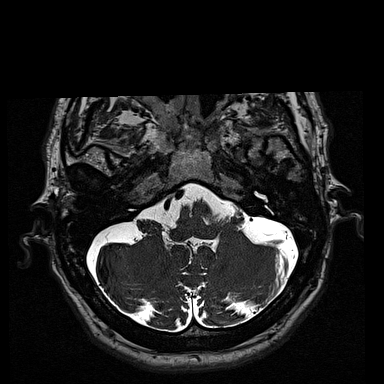
Routine clinical MRI of the inner ear region (axial, 3 T), man; right side of the patient on the left.
High-resolution T2-weighted (SPACE) image, slice 10/60 from the bottom; slice spacing 0.5 mm.
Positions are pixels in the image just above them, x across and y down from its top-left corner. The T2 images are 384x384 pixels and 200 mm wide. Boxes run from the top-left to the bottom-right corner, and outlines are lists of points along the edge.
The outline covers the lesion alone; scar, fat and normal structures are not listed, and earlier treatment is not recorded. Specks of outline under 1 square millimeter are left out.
There is a left-sided acoustic neuroma (vestibular schwannoma), box {"left": 236, "top": 208, "right": 245, "bottom": 218}. It measures 6 x 5 mm on this slice (longest diameter and the width at right angles to it). This slice clips the lower edge of the tumor.
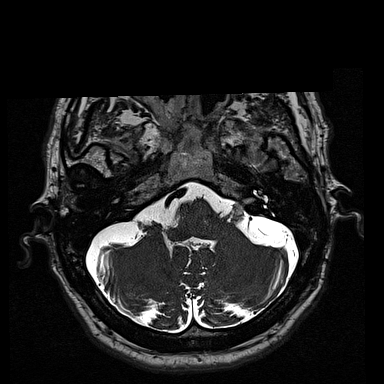
Slice 12 of 60, 1 mm higher.
Tumor: box {"left": 233, "top": 203, "right": 245, "bottom": 217}. It measures 8 x 7.4 mm on this slice (longest diameter and the width at right angles to it). It is darker than the cerebrospinal fluid.
These levels pass through the lower part of the tumor, which is 9 mm tall in all.